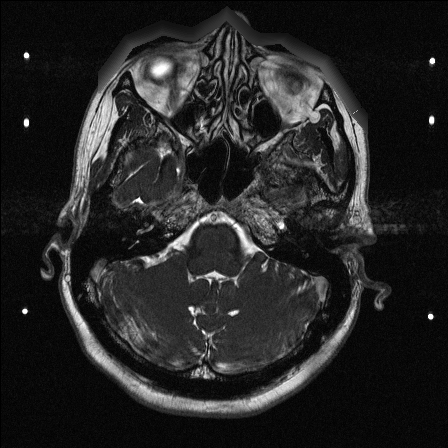
51-year-old woman. Axial 1.5 T MRI through the skull base and posterior fossa, done to plan Gamma Knife treatment; right side of the patient on the left.
Heavily T2-weighted 3D CISS image, slice 25/80 from the bottom; slice spacing 1.5 mm.
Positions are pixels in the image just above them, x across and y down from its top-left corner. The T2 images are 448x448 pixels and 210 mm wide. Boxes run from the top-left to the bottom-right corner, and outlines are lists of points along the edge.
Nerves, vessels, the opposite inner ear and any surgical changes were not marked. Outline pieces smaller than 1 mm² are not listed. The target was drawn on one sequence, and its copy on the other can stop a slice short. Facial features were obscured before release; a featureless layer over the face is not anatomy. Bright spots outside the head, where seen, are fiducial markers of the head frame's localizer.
Cochlea on the right, box {"left": 145, "top": 223, "right": 149, "bottom": 227}.
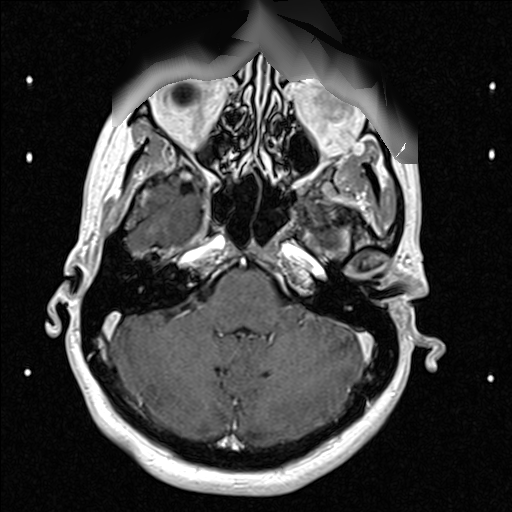
The matching T1-weighted with contrast slice (38 of 120).
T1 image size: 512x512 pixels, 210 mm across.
Cochlea on the right, box {"left": 164, "top": 271, "right": 168, "bottom": 276}.
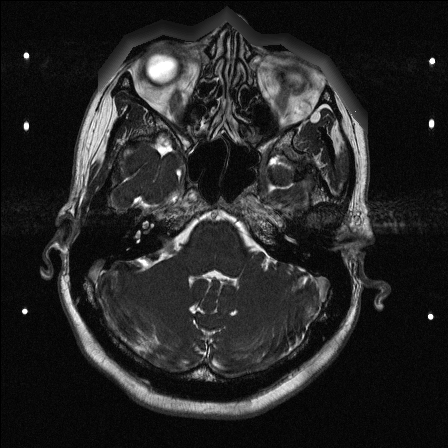
Slice 26 of 80, heavily T2-weighted 3D CISS.
Cochlea on the right, 2 parts, box {"left": 143, "top": 221, "right": 149, "bottom": 228}; box {"left": 151, "top": 224, "right": 154, "bottom": 228}.
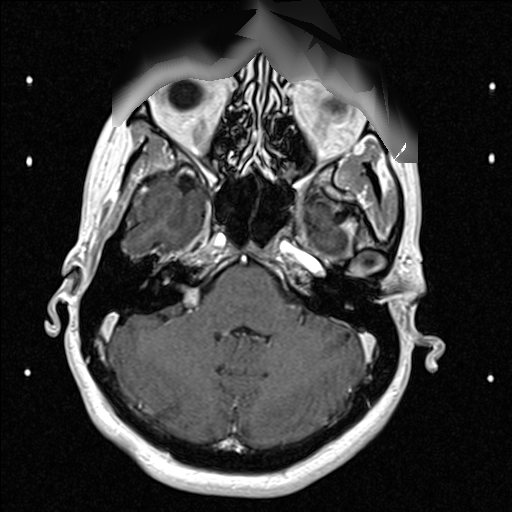
The matching T1-weighted with contrast slice (39 of 120).
On the patient's right side there is an acoustic neuroma (vestibular schwannoma): box {"left": 184, "top": 288, "right": 198, "bottom": 307}. It measures 8.8 x 7.8 mm on this slice (longest diameter and the width at right angles to it). It enhances and is brighter than brain. This is the lowest slice with a tumor outline.
Cochlea on the right, 2 parts, box {"left": 162, "top": 269, "right": 169, "bottom": 278}; box {"left": 171, "top": 272, "right": 174, "bottom": 276}.
These levels pass through the lower part of the tumor, which is 9 mm tall in all.
At their closest over all slices, the outlines of the tumor and the cochlea are 2.7 mm apart.